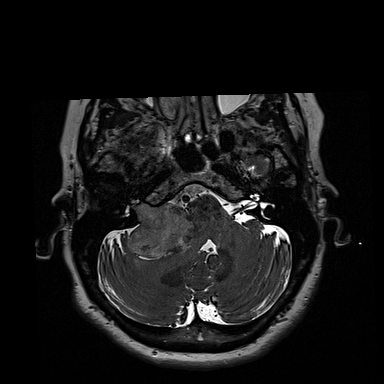
Routine clinical MRI of the inner ear region (axial, 3 T), woman; right side of the patient on the left.
T2-weighted 3D SPACE, slice 40 of 88 (counted upward, 0.5 mm apart).
FINDINGS:
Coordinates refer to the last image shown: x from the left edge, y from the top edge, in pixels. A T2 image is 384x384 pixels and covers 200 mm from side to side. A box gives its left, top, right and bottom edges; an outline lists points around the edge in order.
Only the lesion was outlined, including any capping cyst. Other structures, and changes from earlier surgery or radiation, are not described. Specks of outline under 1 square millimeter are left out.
There is a right-sided acoustic neuroma (vestibular schwannoma), box x1=128, y1=203, x2=196, y2=259. It measures 37 x 30 mm on this slice (longest diameter and the width at right angles to it). Its signal is lower than that of CSF on this sequence.
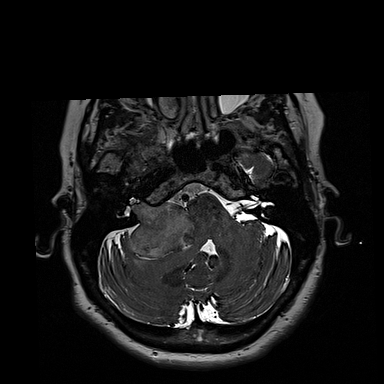
1 mm higher: slice 42/88.
The tumor on this image: box x1=128, y1=202, x2=195, y2=258. It measures 37 x 34 mm on this slice (longest diameter and the width at right angles to it).
Impression:
These levels pass through the middle part of the tumor, which is 34 mm tall in all.